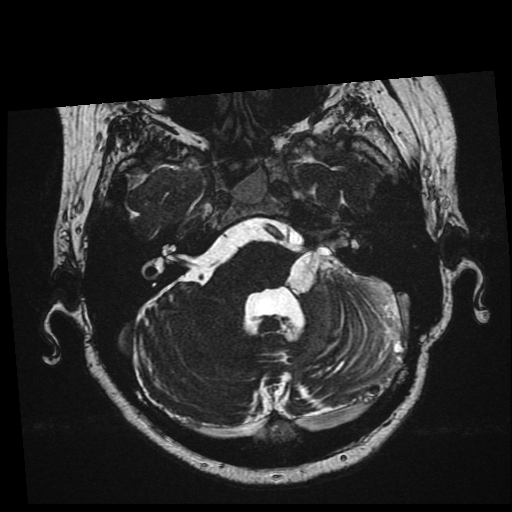
Axial MRI of the internal auditory canals at 1.5 T in a woman, from routine clinical care. The patient's right is on the left of the image.
FIESTA, slice 39 of 72 (counted upward, 0.5 mm apart).
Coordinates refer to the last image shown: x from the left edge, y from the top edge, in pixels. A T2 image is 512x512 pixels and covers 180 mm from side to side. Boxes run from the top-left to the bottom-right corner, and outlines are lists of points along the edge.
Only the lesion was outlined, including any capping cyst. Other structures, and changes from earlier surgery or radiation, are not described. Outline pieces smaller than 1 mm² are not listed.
There is a left-sided vestibular schwannoma, outline (x=341, y=238), (x=325, y=242), (x=323, y=245), (x=296, y=258), (x=291, y=265), (x=291, y=275), (x=286, y=281), (x=287, y=287), (x=296, y=295), (x=307, y=295), (x=318, y=282), (x=321, y=258), (x=323, y=256), (x=333, y=254), (x=341, y=244). On this slice it is 26 mm along its longest axis and 12 mm across.
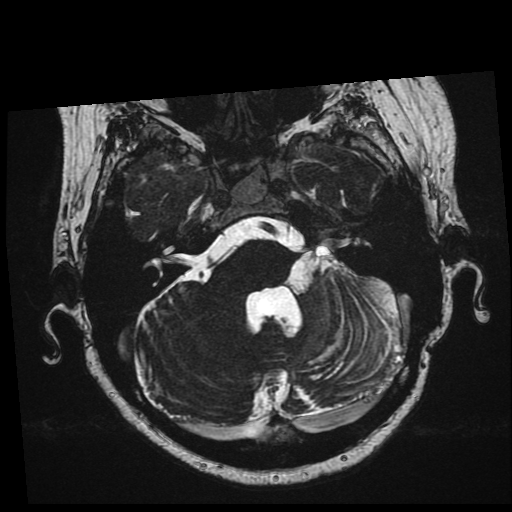
Slice 41 of 72.
Tumor: outline (x=341, y=238), (x=326, y=239), (x=295, y=261), (x=290, y=269), (x=290, y=275), (x=288, y=277), (x=288, y=282), (x=294, y=293), (x=302, y=294), (x=309, y=285), (x=314, y=282), (x=315, y=272), (x=317, y=271), (x=320, y=259), (x=323, y=256), (x=328, y=256), (x=330, y=253), (x=334, y=253), (x=337, y=246), (x=341, y=243). On this slice it is 25 mm along its longest axis and 9.8 mm across.
These levels pass through the lower part of a left vestibular schwannoma that spans 18 mm from bottom to top.